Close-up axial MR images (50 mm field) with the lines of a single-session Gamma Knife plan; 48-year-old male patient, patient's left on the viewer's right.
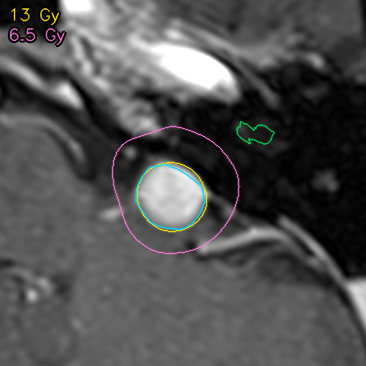
T1-weighted with contrast, lower part of the target.
Findings:
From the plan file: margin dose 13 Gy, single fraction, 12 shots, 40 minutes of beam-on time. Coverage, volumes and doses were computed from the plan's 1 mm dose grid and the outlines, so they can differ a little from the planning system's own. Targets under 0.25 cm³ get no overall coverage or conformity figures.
Cyan: the target, a left vestibular schwannoma (acoustic neuroma). Yellow: the 13 Gy prescription isodose line. Pink: the 6.5 Gy line, half the prescription. The green line outlines the left cochlea. Here practically all of the target lies within the prescription isodose. On this slice the 6.5 Gy line does not reach the cochlea.
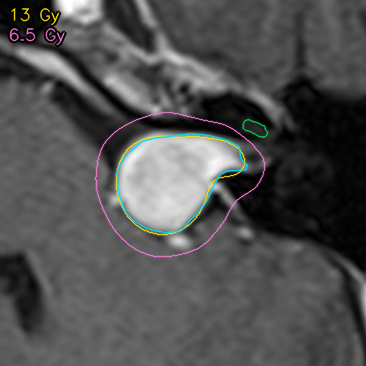
Level of the largest cross-section, T1-weighted with contrast.
The prescription line covers about 98% of the target on this slice. On this slice the 6.5 Gy line does not reach the cochlea.
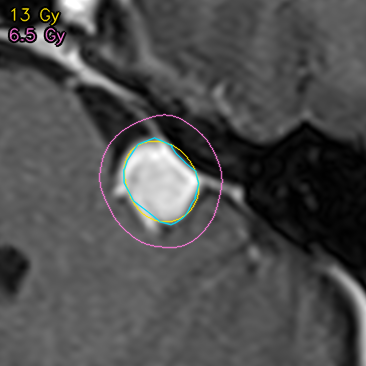
T1-weighted with contrast, upper part of the target.
The prescription line covers about 98% of the target on this slice.
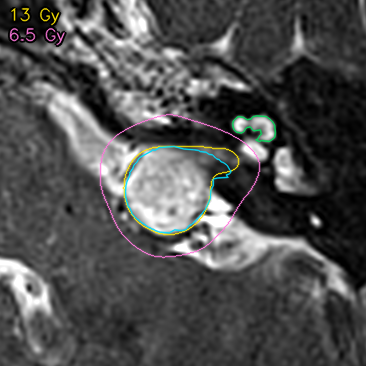
Thin-slice T2-weighted TSE, level of the cochlea.
The prescription line covers about 98% of the target on this slice. On this slice the 6.5 Gy line does not reach the cochlea.
Summary:
The 13 Gy line is the 43% isodose (maximum about 30 Gy). It encloses 1.4 cm³ and covers about 96% of the 1.3 cm³ target, with selectivity near 0.92, a Paddick index near 0.89 and a gradient index near 2.7.
Whole-cochlea dose: mean ~2.9 Gy, maximum ~4.9 Gy.